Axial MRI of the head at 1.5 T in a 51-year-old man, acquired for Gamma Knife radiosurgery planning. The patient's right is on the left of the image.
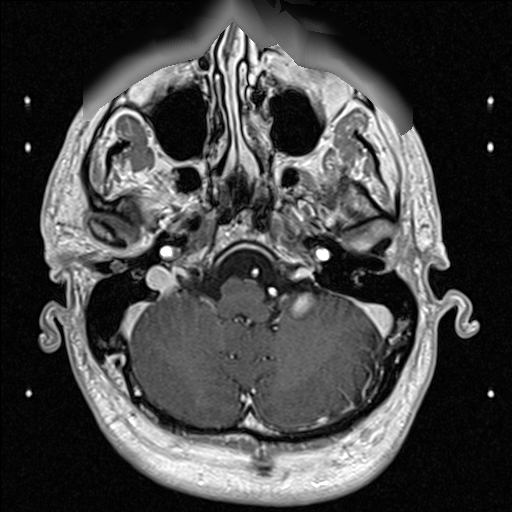
T1-weighted with contrast, slice 31 of 120 (counted upward, 1.5 mm apart).
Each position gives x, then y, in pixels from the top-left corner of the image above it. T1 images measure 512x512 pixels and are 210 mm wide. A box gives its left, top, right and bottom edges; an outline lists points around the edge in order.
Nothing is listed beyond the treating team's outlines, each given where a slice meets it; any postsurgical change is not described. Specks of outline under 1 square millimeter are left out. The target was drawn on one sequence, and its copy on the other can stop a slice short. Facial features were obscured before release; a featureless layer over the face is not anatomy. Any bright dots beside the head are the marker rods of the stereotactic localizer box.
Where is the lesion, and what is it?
There is a left-sided vestibular schwannoma, box [292, 294, 312, 315]. It measures 10 x 6.1 mm on this slice (longest diameter and the width at right angles to it). It enhances and is brighter than brain. The tumor's outline begins on this slice and continues upward.
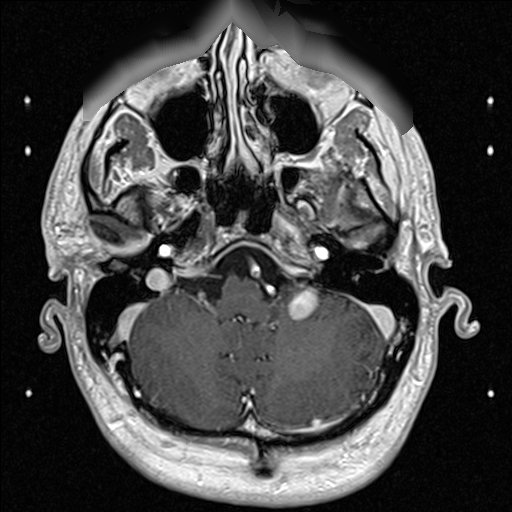
Next slice up, T1-weighted with contrast (32 of 120).
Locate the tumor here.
The tumor on this image: box [288, 289, 318, 320]. It measures 14 x 10 mm on this slice (longest diameter and the width at right angles to it). The lesion enhances fairly homogeneously.
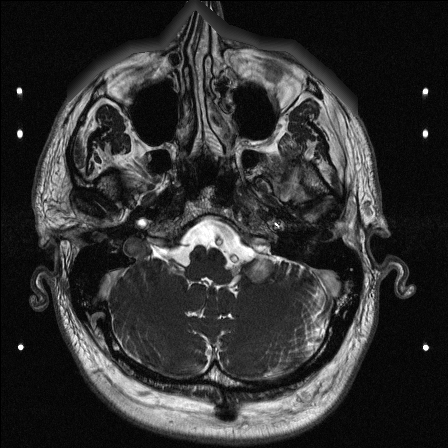
The matching heavily T2-weighted 3D CISS slice (30 of 80).
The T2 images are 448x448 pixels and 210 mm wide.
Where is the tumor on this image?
The tumor on this image: box [249, 258, 272, 282]. It measures 13 x 8.5 mm on this slice (longest diameter and the width at right angles to it). Compared with the bright fluid it appears gray.
These levels pass through the lower part of the tumor, which is 26 mm tall in all.